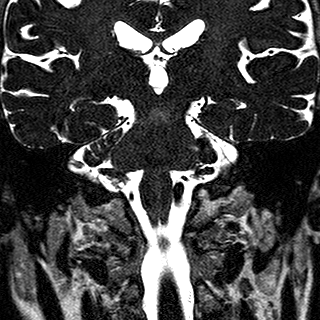
Routine clinical MRI of the inner ear region (coronal, 1.5 T), female patient; right side of the patient on the left.
Slice 57 of 80, high-resolution T2-weighted (DRIVE) (0.6 mm spacing, numbered from anterior to posterior).
Findings:
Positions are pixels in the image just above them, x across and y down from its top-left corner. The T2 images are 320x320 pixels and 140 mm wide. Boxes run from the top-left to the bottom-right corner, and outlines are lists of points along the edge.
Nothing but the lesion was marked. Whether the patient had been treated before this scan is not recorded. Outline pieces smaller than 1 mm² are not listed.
Left vestibular schwannoma: outline (x=198, y=138), (x=196, y=140), (x=196, y=143), (x=194, y=143), (x=196, y=148), (x=198, y=148), (x=197, y=153), (x=198, y=159), (x=206, y=164), (x=215, y=163), (x=217, y=155), (x=212, y=149), (x=209, y=140), (x=204, y=138). On this slice it is 13 mm along its longest axis and 8.6 mm across. It is darker than the cerebrospinal fluid.
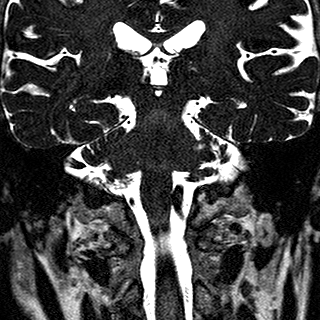
Slice 59 of 80.
The tumor on this image: 2 parts, outline (x=199, y=153), (x=200, y=159), (x=204, y=160), (x=204, y=162), (x=211, y=162), (x=212, y=160), (x=215, y=160), (x=215, y=155), (x=208, y=148), (x=202, y=149), (x=202, y=153); box x1=200, y1=140, x2=204, y2=142.
Impression:
These levels pass through the back part of the tumor, which measures 16 mm from front to back in all.